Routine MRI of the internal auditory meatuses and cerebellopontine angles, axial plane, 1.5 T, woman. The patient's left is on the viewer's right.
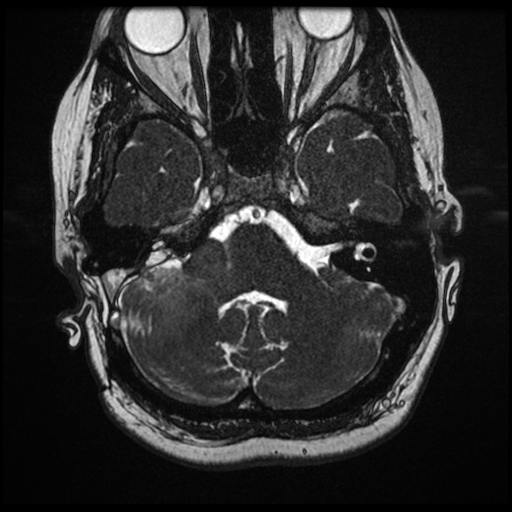
Heavily T2-weighted 3D FIESTA, slice 60 of 116 (counted upward, 0.5 mm apart).
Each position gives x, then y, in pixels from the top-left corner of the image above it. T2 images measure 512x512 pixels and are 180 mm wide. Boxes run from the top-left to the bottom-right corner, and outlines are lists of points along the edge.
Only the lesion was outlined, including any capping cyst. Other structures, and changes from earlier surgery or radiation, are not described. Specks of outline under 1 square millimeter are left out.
Right vestibular schwannoma: box [182, 238, 226, 278]. Longest in-plane diameter 17 mm, perpendicular width 13 mm. Its signal is lower than that of CSF on this sequence.
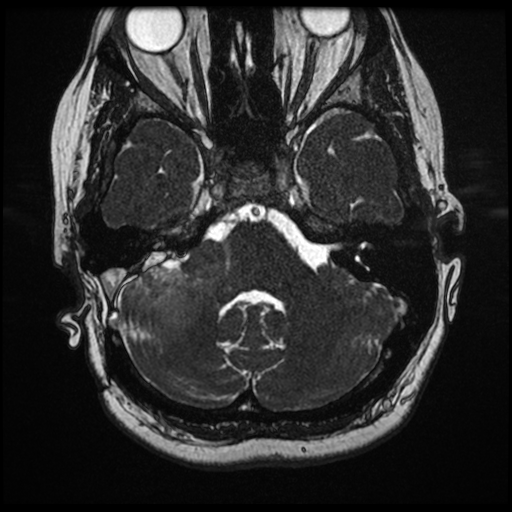
1 mm higher: slice 62/116.
Schwannoma, box [181, 239, 226, 281]. Longest in-plane diameter 16 mm, perpendicular width 14 mm. Its signal is lower than that of CSF on this sequence.
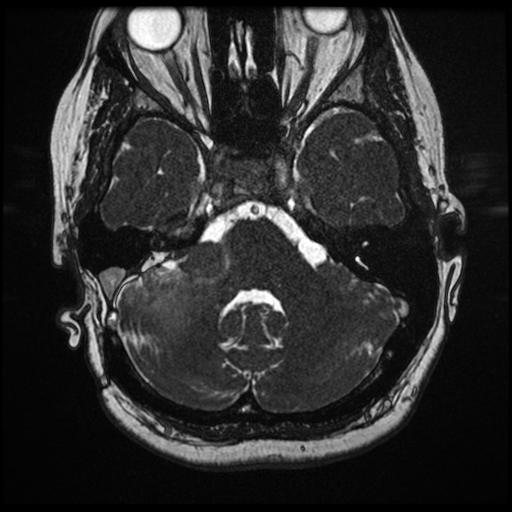
1 mm higher: slice 64/116.
Schwannoma, box [179, 242, 225, 278]. Longest in-plane diameter 17 mm, perpendicular width 14 mm.
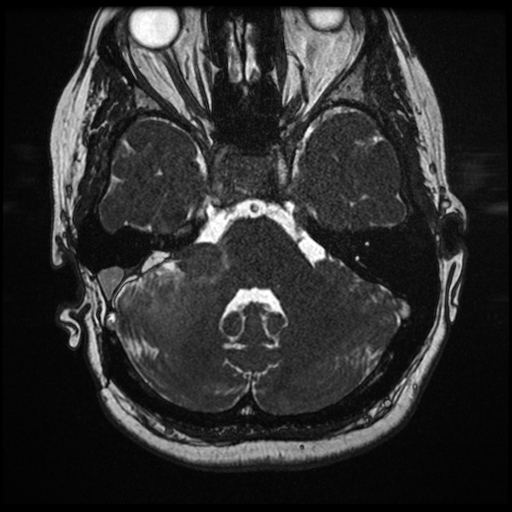
1 mm higher: slice 66/116.
Schwannoma, box [177, 243, 222, 278]. Longest in-plane diameter 17 mm, perpendicular width 14 mm.
These levels pass through the middle part of a right vestibular schwannoma that spans 18 mm from bottom to top.